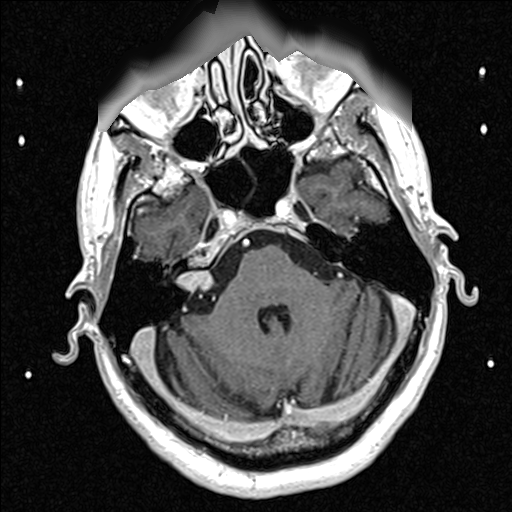
Stereotactic planning MRI (1.5 T), axial, 66-year-old male patient. Standard radiological display.
Contrast-enhanced T1-weighted image, slice 36/120 from the bottom; slice spacing 1.5 mm.
FINDINGS:
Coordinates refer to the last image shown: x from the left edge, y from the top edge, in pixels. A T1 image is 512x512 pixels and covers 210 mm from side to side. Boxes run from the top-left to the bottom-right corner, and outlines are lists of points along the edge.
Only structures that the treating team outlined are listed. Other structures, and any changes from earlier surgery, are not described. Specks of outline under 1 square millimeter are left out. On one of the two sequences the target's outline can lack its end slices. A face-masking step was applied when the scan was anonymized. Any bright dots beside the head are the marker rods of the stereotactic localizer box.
There is a right-sided acoustic neuroma (vestibular schwannoma), outline (214 282), (208 291), (199 293), (190 292), (176 283), (178 277), (182 274), (192 271), (204 270), (210 273). On this slice it is 16 mm along its longest axis and 9 mm across. It is bright after contrast.
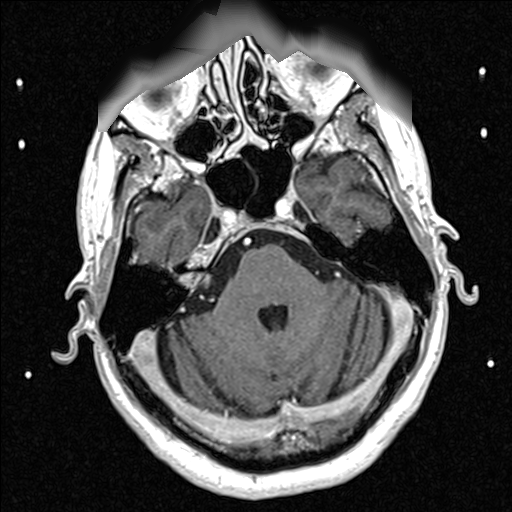
Contrast-enhanced T1-weighted, one slice higher (37/120).
Schwannoma, outline (210 276), (208 286), (206 288), (201 287), (195 289), (186 287), (178 281), (180 275), (191 272), (201 274), (205 276), (208 274). On this slice it is 13 mm along its longest axis and 7.4 mm across. This slice clips the upper edge of the tumor.
IMPRESSION:
The tumor is at its widest on T1 slice 36: 16 x 9 mm. Over all slices it is 9 mm tall, with a volume of 0.70 cm³.